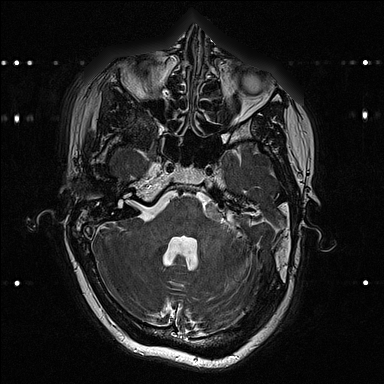
40-year-old woman. Axial 1.5 T MRI through the skull base and posterior fossa, done to plan Gamma Knife treatment; right side of the patient on the left.
Slice 21 of 40, T2-weighted 3D turbo spin-echo (1.5 mm spacing, numbered from below).
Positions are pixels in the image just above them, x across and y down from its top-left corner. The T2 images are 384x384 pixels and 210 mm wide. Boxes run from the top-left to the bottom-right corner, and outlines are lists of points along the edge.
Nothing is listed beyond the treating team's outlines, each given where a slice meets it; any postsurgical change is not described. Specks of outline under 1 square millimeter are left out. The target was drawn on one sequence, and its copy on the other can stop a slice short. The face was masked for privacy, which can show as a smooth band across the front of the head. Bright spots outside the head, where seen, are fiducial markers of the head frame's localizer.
Left acoustic neuroma (vestibular schwannoma): box {"x1": 204, "y1": 201, "x2": 223, "y2": 220}. It measures 12 x 8 mm on this slice (longest diameter and the width at right angles to it). Compared with the bright fluid it appears gray.
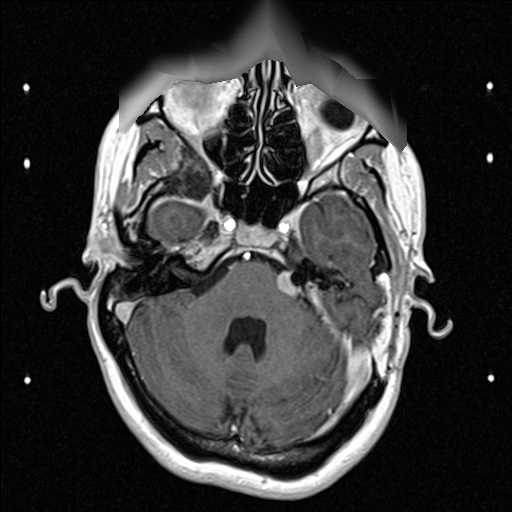
Nearly the same level, T1-weighted with contrast, slice 33/120.
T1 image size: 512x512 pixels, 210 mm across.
The tumor on this image: box {"x1": 277, "y1": 272, "x2": 301, "y2": 296}. It measures 11 x 7.6 mm on this slice (longest diameter and the width at right angles to it). Enhancement is strong and mostly uniform.
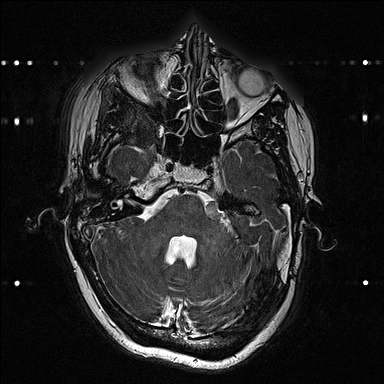
Slice 22 of 40, T2-weighted 3D turbo spin-echo.
The tumor on this image: box {"x1": 205, "y1": 202, "x2": 220, "y2": 220}. It measures 11 x 7.6 mm on this slice (longest diameter and the width at right angles to it).
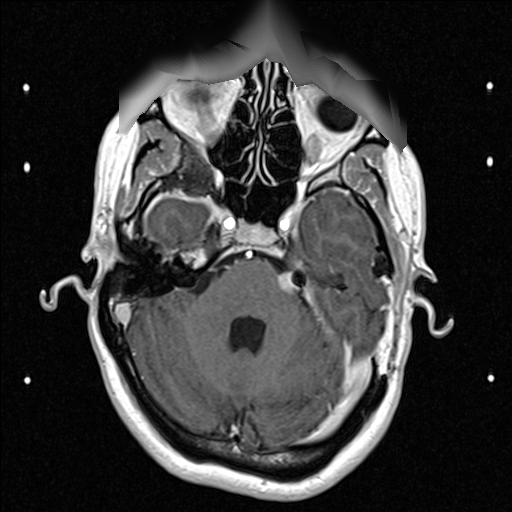
Nearly the same level, T1-weighted with contrast, slice 34/120.
The tumor on this image: box {"x1": 277, "y1": 272, "x2": 297, "y2": 296}. It measures 11 x 7.8 mm on this slice (longest diameter and the width at right angles to it). The lesion enhances.
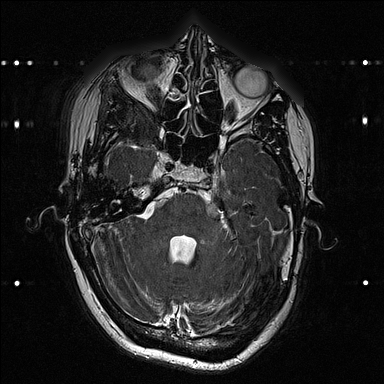
Slice 23 of 40, T2-weighted 3D turbo spin-echo.
The tumor on this image: box {"x1": 209, "y1": 205, "x2": 217, "y2": 215}. It measures 5.8 x 4.4 mm on this slice (longest diameter and the width at right angles to it).
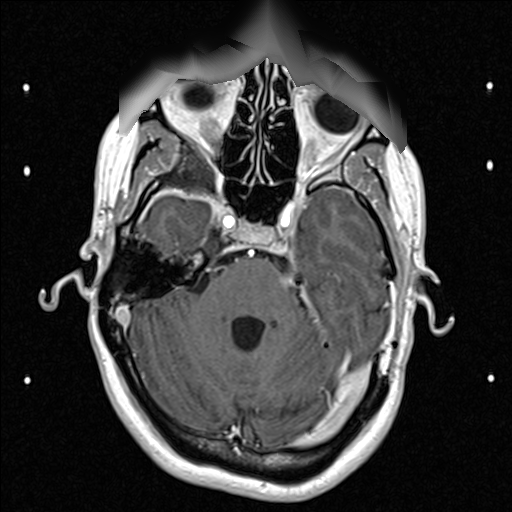
Nearly the same level, T1-weighted with contrast, slice 35/120.
The tumor on this image: box {"x1": 285, "y1": 278, "x2": 293, "y2": 287}. It measures 3.9 x 3 mm on this slice (longest diameter and the width at right angles to it). The lesion enhances. This slice clips the upper edge of the tumor.
These levels pass through the upper part of the tumor, which is 18 mm tall in all.